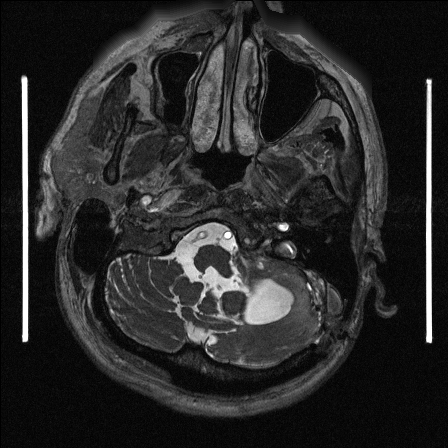
MRI through the posterior fossa, axial plane, 1.5 T. 71-year-old man; planning study for stereotactic radiosurgery. Anterior is up and the patient's left is on the viewer's right.
Slice 15 of 80, CISS (1.5 mm spacing, numbered from below).
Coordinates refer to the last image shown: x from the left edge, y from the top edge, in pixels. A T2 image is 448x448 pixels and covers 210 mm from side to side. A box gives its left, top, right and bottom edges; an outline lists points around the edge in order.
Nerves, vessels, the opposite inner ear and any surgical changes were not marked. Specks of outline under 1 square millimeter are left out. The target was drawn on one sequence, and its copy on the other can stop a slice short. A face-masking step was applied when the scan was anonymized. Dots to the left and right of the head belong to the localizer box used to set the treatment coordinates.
On the patient's left side there is a vestibular schwannoma: box [255, 238, 271, 270]. Longest in-plane diameter 16 mm, perpendicular width 6.6 mm. It is darker than the cerebrospinal fluid.
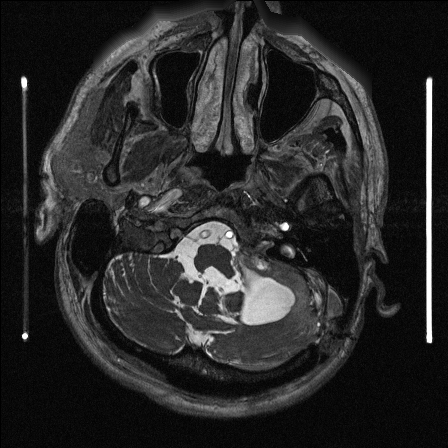
Next slice up, CISS (16 of 80).
Tumor: box [248, 239, 270, 271]. Longest in-plane diameter 15 mm, perpendicular width 11 mm. It is darker than the cerebrospinal fluid.
These levels pass through the lower part of the tumor, which is 27 mm tall in all.